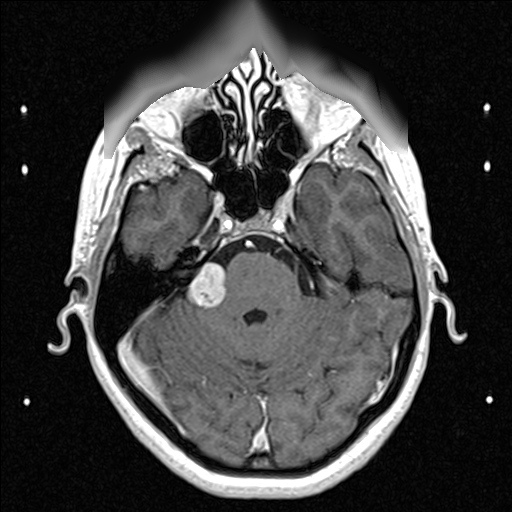
MRI through the posterior fossa, axial plane, 1.5 T. 53-year-old female patient; planning study for stereotactic radiosurgery. Anterior is up and the patient's left is on the viewer's right.
Slice 41 of 120, T1-weighted with contrast (1.5 mm spacing, numbered from below).
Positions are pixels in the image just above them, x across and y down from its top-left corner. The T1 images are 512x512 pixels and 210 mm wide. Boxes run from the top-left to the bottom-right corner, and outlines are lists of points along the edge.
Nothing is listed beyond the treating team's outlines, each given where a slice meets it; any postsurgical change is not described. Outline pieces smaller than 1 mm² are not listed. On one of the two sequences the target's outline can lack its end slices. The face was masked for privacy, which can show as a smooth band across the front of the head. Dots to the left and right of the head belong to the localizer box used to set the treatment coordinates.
Vestibular schwannoma on the right, outline (211,308), (199,306), (191,302), (188,297), (190,286), (204,265), (208,263), (219,265), (226,274), (224,284), (226,295), (218,305). Longest in-plane diameter 19 mm, perpendicular width 15 mm. It is bright after contrast.
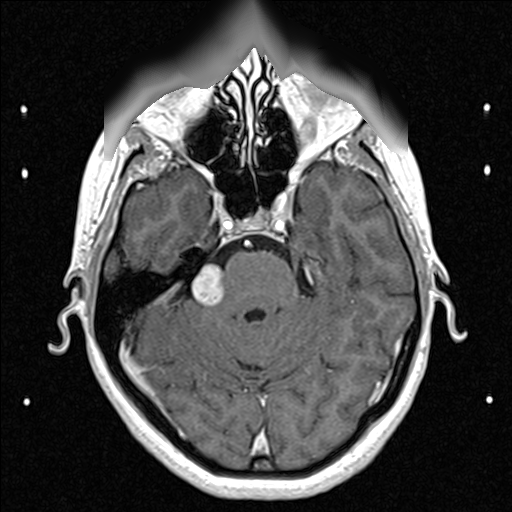
T1-weighted with contrast, one slice higher (42/120).
The tumor on this image: outline (219,266), (222,272), (222,282), (224,289), (223,296), (221,302), (213,306), (205,306), (197,301), (194,297), (192,290), (193,282), (205,265), (209,264). Longest in-plane diameter 17 mm, perpendicular width 13 mm. Enhancement is strong and mostly uniform.
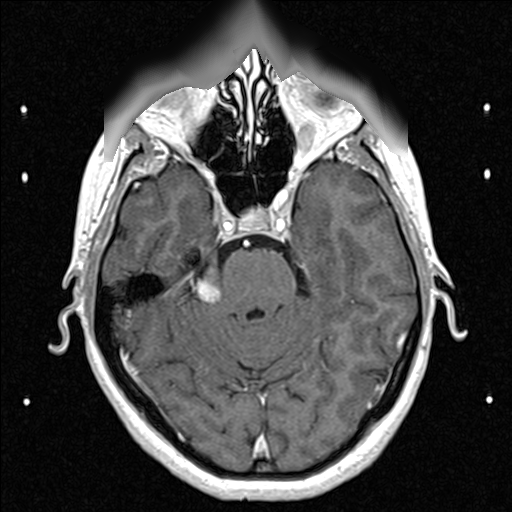
T1-weighted with contrast, one slice higher (43/120).
The tumor on this image: outline (198,281), (204,280), (206,277), (209,277), (213,278), (221,293), (220,301), (216,302), (214,304), (202,300), (199,297), (197,291). Longest in-plane diameter 12 mm, perpendicular width 9.9 mm.
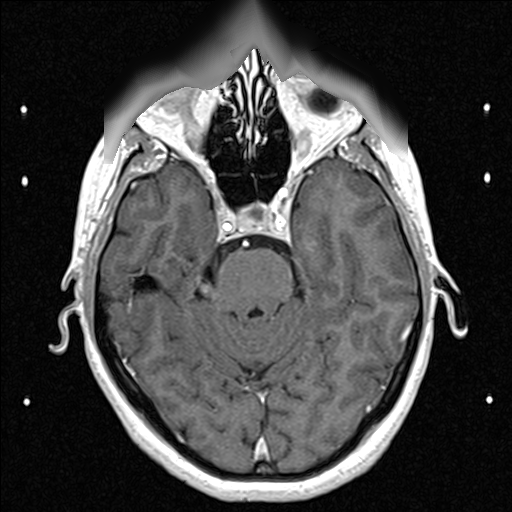
T1-weighted with contrast, one slice higher (44/120).
The tumor on this image: box (x1=202 y1=285 x2=209 y2=293). Longest in-plane diameter 3.4 mm, perpendicular width 3.2 mm. This slice clips the upper edge of the tumor.
These levels pass through the upper part of the tumor, which is 18 mm tall in all.